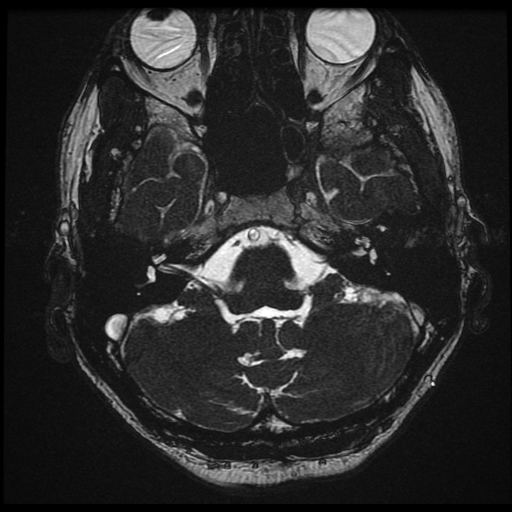
Routine MRI of the internal auditory meatuses and cerebellopontine angles, axial plane, 1.5 T, male patient. The patient's left is on the viewer's right. The plane is angled, so extents across slices are measured along the stack.
Heavily T2-weighted 3D FIESTA, slice 33 of 68 (counted upward, 0.5 mm apart).
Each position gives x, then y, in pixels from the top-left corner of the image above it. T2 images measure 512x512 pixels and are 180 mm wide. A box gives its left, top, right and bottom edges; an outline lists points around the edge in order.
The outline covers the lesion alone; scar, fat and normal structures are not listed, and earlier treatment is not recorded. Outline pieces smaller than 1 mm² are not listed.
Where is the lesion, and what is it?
On the patient's left side there is a vestibular schwannoma: box [334, 252, 355, 263]. On this slice it is 7.5 mm along its longest axis and 4 mm across.
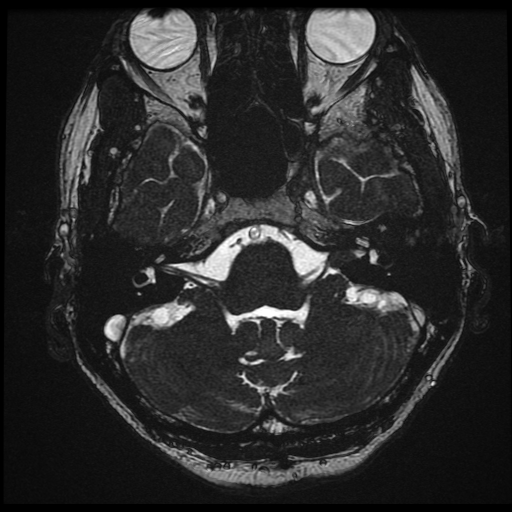
Slice 35 of 68.
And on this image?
Schwannoma, outline (356, 255), (351, 250), (339, 250), (336, 252), (332, 252), (329, 255), (328, 262), (329, 262), (329, 265), (331, 265), (333, 268), (337, 268), (337, 267), (341, 267), (341, 266), (346, 265), (347, 263), (351, 262), (352, 260), (355, 260). On this slice it is 10 mm along its longest axis and 5.9 mm across. It is darker than the cerebrospinal fluid.
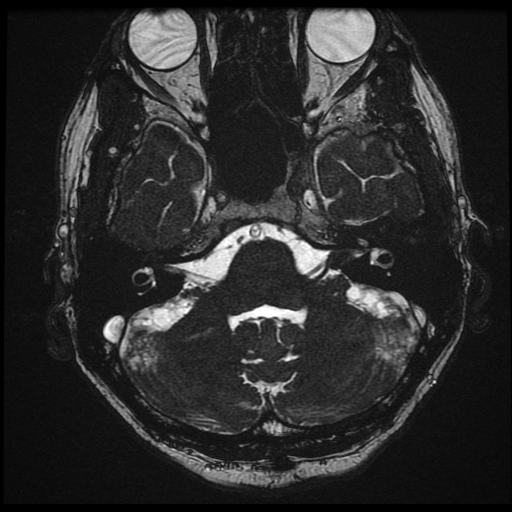
Slice 37 of 68.
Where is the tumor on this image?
Schwannoma, outline (355, 249), (340, 249), (337, 251), (332, 251), (328, 256), (328, 259), (326, 261), (326, 265), (331, 270), (338, 270), (344, 264), (346, 264), (350, 259), (354, 259). On this slice it is 12 mm along its longest axis and 6.8 mm across. Compared with the bright fluid it appears gray.
Largest axial size 12 x 6.8 mm, craniocaudal extent 6 mm, volume 0.20 cm³ (from the T2 outlines on all slices).